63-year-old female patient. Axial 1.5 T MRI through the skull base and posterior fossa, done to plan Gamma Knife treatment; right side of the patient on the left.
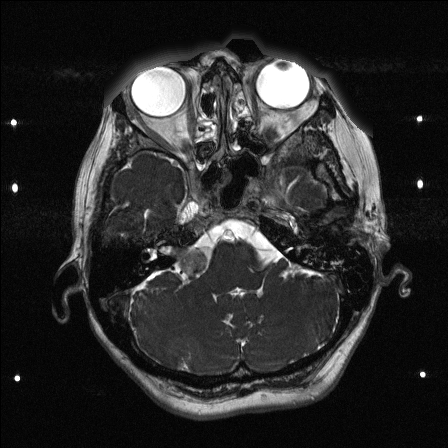
Heavily T2-weighted 3D CISS image, slice 20/80 from the bottom; slice spacing 1.5 mm.
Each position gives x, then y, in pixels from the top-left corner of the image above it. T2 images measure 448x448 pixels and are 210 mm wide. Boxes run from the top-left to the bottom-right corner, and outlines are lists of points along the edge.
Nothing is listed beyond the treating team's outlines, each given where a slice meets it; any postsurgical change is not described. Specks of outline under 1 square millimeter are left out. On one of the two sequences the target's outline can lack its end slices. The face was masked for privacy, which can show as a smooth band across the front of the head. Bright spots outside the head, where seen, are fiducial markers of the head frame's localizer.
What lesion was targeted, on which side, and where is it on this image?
There is a right-sided acoustic neuroma (vestibular schwannoma), box (x1=169 y1=248 x2=197 y2=269). It measures 14 x 9.8 mm on this slice (longest diameter and the width at right angles to it). It is darker than the cerebrospinal fluid.
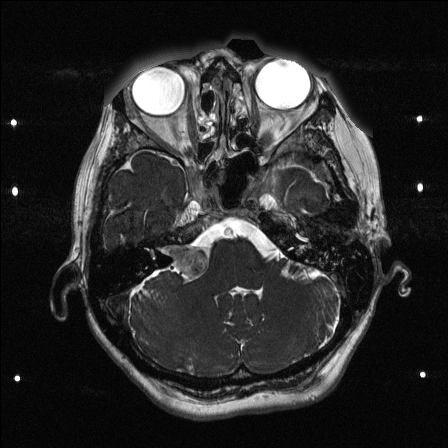
Heavily T2-weighted 3D CISS, one slice higher (21/80).
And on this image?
Tumor: box (x1=167 y1=245 x2=209 y2=278). It measures 22 x 14 mm on this slice (longest diameter and the width at right angles to it).
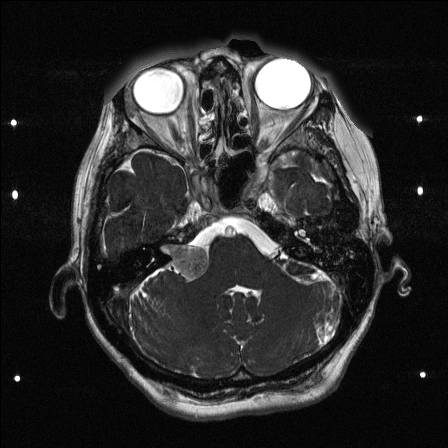
Heavily T2-weighted 3D CISS, one slice higher (22/80).
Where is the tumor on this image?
Tumor: box (x1=167 y1=245 x2=209 y2=279). It measures 22 x 15 mm on this slice (longest diameter and the width at right angles to it).
These levels pass through the lower part of the tumor, which is 18 mm tall in all.